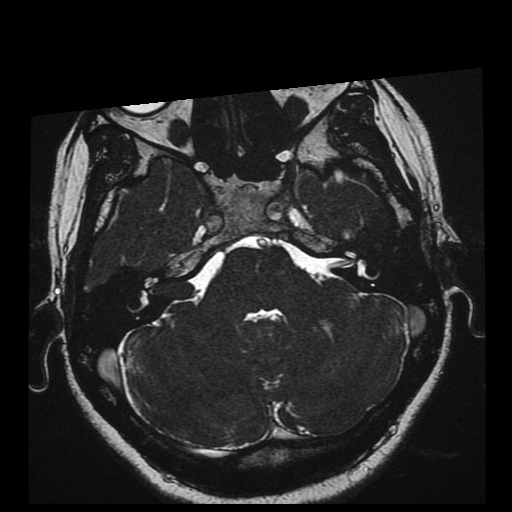
Routine clinical MRI of the inner ear region (axial, 1.5 T), woman; right side of the patient on the left.
Slice 32 of 64, high-resolution T2-weighted (FIESTA) (0.5 mm spacing, numbered from below).
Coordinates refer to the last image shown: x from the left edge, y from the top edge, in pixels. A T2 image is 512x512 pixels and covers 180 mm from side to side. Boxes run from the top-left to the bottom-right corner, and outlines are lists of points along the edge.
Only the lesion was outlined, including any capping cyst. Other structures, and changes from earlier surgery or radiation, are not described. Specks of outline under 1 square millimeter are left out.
On the patient's right side there is a vestibular schwannoma: box left=154, top=282, right=195, bottom=300. On this slice it is 14 mm along its longest axis and 6.8 mm across. Its signal is lower than that of CSF on this sequence.
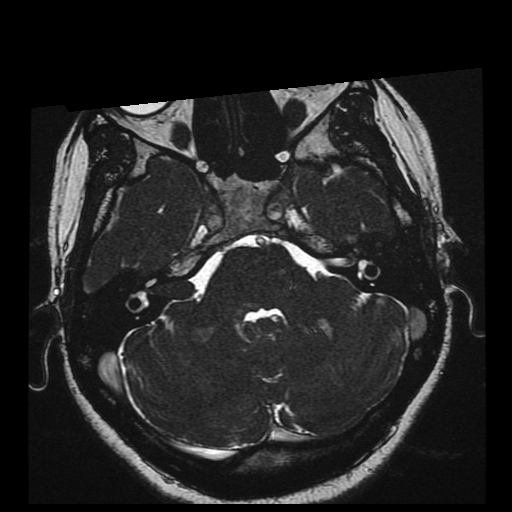
1 mm higher: slice 34/64.
Schwannoma, box left=152, top=280, right=196, bottom=300. On this slice it is 16 mm along its longest axis and 7.3 mm across.
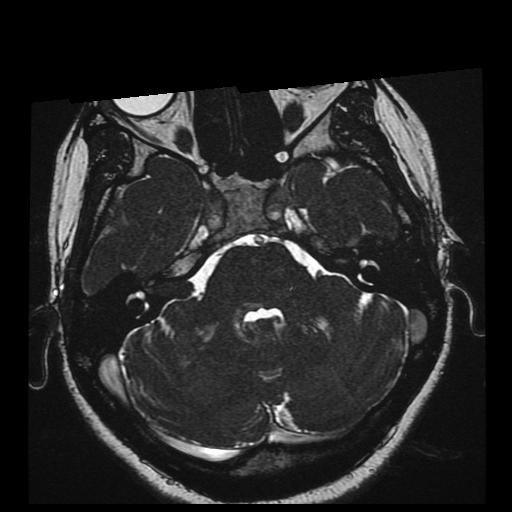
1 mm higher: slice 36/64.
Schwannoma, box left=152, top=280, right=193, bottom=299. On this slice it is 15 mm along its longest axis and 7.4 mm across.
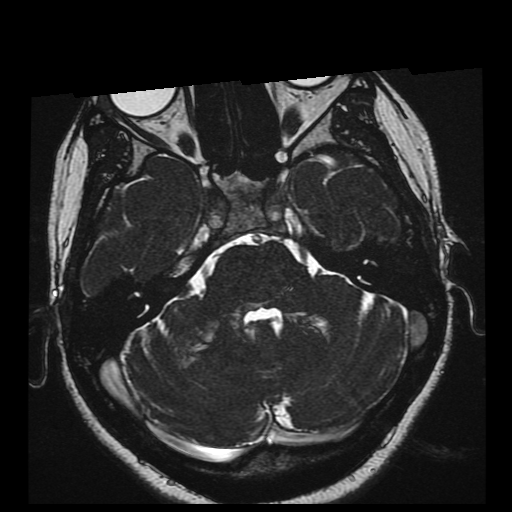
1 mm higher: slice 38/64.
Schwannoma, box left=159, top=284, right=190, bottom=295. On this slice it is 11 mm along its longest axis and 4.5 mm across. This slice clips the upper edge of the tumor.
The tumor is at its widest on slice 34: 16 x 7.3 mm. Over all slices it is 5.5 mm tall, with a volume of 0.34 cm³.